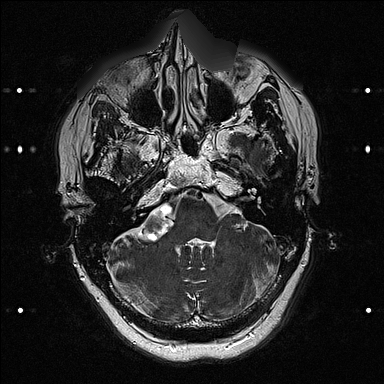
Stereotactic planning MRI (1.5 T), axial, 68-year-old female patient. Standard radiological display.
Slice 16 of 40, high-resolution T2-weighted (1.5 mm spacing, numbered from below).
Findings:
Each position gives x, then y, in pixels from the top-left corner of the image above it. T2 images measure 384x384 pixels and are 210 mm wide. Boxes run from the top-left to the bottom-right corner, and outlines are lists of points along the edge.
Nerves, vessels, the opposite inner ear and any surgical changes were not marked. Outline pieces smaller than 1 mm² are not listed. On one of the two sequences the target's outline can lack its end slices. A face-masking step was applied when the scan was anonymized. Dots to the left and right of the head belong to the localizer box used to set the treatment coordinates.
Vestibular schwannoma (acoustic neuroma) on the right, outline [170,206], [172,208], [168,222], [169,225], [166,234], [157,241], [153,242], [144,242], [141,241], [140,235], [145,220], [151,216], [155,215], [156,211], [159,208], [165,205]. On this slice it is 25 mm along its longest axis and 14 mm across.
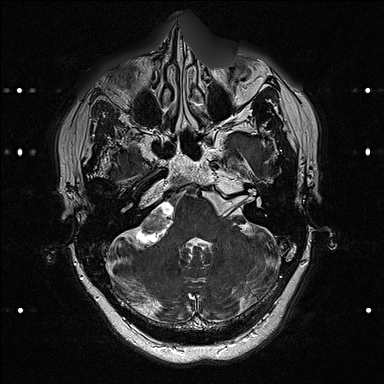
Slice 17 of 40, high-resolution T2-weighted.
The tumor on this image: outline [171,204], [173,211], [171,218], [171,227], [166,235], [156,244], [144,246], [138,243], [136,237], [141,230], [142,217], [148,216], [161,203], [165,202]. On this slice it is 28 mm along its longest axis and 16 mm across.
Summary:
These levels pass through the lower part of a right vestibular schwannoma (acoustic neuroma) that spans 20 mm from bottom to top.